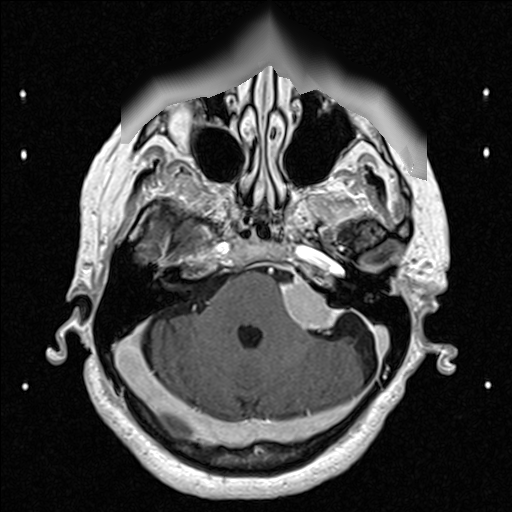
MRI through the posterior fossa, axial plane, 1.5 T. 75-year-old female patient; planning study for stereotactic radiosurgery. Anterior is up and the patient's left is on the viewer's right.
Post-gadolinium T1-weighted, slice 39 of 120 (counted upward, 1.5 mm apart).
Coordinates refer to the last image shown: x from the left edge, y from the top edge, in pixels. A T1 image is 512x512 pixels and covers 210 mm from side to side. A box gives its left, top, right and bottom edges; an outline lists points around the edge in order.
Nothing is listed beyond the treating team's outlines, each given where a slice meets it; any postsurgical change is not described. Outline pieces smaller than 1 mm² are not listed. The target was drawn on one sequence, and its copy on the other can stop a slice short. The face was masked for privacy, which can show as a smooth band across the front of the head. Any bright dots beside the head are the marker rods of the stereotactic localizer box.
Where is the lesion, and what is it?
There is a left-sided vestibular schwannoma, outline (x=333, y=326), (x=317, y=329), (x=301, y=326), (x=292, y=319), (x=286, y=309), (x=280, y=284), (x=293, y=283), (x=295, y=276), (x=300, y=276), (x=313, y=290), (x=324, y=299), (x=328, y=307), (x=339, y=310), (x=339, y=315). It measures 27 x 16 mm on this slice (longest diameter and the width at right angles to it). Enhancement is strong and mostly uniform.
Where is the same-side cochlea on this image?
Left cochlea: box x1=343, y1=281, x2=352, y2=287.
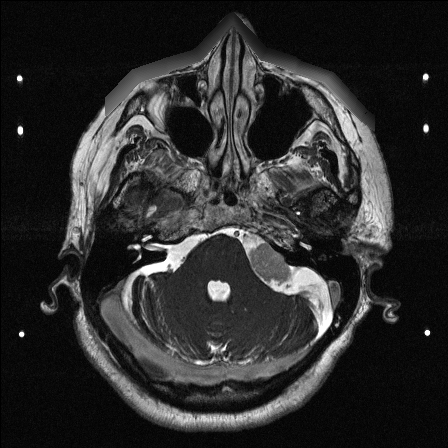
Nearly the same level, thin-slice T2-weighted CISS, slice 30/80.
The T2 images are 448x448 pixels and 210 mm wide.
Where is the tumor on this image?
Tumor: outline (x=290, y=281), (x=277, y=284), (x=268, y=283), (x=258, y=277), (x=249, y=263), (x=246, y=245), (x=257, y=244), (x=258, y=238), (x=262, y=238), (x=283, y=258), (x=287, y=264), (x=295, y=268), (x=295, y=272). It measures 26 x 16 mm on this slice (longest diameter and the width at right angles to it). Its signal is lower than that of CSF on this sequence.
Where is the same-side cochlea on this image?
Left cochlea: box x1=301, y1=242, x2=308, y2=248.
This level passes through the lower part of the tumor, which is 24 mm tall in all.
The shortest distance from the tumor to the cochlea, over all slices, is 5.6 mm.